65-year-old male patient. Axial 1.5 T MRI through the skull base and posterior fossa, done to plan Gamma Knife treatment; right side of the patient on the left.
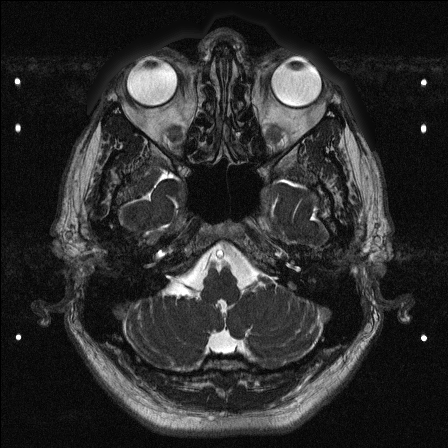
Slice 18 of 80, high-resolution T2-weighted (CISS) (1.5 mm spacing, numbered from below).
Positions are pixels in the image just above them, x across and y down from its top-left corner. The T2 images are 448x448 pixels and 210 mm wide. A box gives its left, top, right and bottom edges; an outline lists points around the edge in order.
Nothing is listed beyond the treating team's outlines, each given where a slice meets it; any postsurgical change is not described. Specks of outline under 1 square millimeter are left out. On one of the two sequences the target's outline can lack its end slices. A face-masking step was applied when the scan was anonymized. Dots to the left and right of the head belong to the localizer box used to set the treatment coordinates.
This slice is below the outlined tumor.
Right cochlea: box left=147, top=263, right=156, bottom=268.
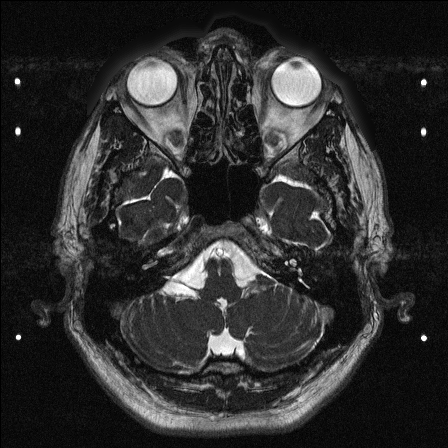
Next slice up, high-resolution T2-weighted (CISS) (19 of 80).
Right cochlea: box left=142, top=260, right=158, bottom=270.
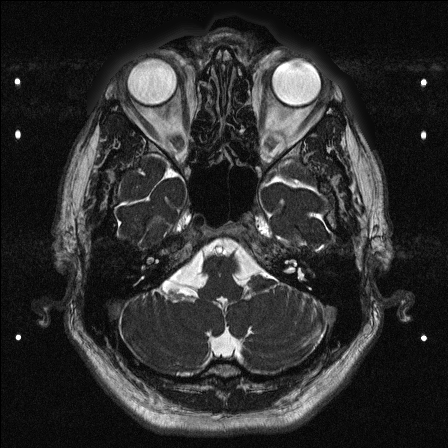
Next slice up, high-resolution T2-weighted (CISS) (20 of 80).
Right cochlea: 2 parts, box left=147, top=257, right=154, bottom=264; box left=155, top=259, right=159, bottom=264.
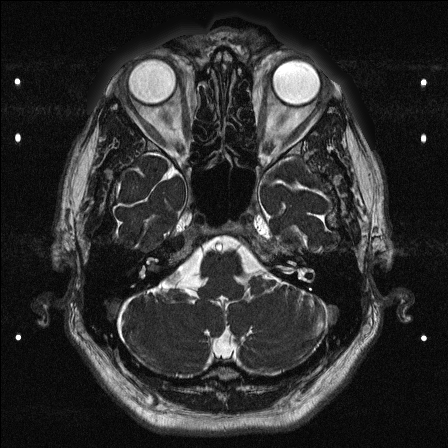
Next slice up, high-resolution T2-weighted (CISS) (21 of 80).
Vestibular schwannoma on the right, box left=160, top=269, right=180, bottom=283. It measures 9.6 x 6.5 mm on this slice (longest diameter and the width at right angles to it). Compared with the bright fluid it appears gray.
Right cochlea: box left=146, top=257, right=159, bottom=265.
These levels pass through the lower part of the tumor, which is 18 mm tall in all.
The shortest distance from the tumor to the cochlea, over all slices, is 1 mm.